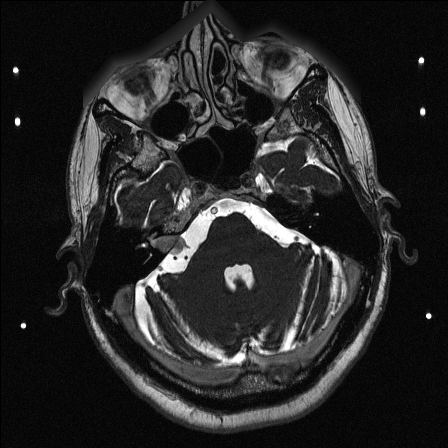
66-year-old man. Axial 1.5 T MRI through the skull base and posterior fossa, done to plan Gamma Knife treatment; right side of the patient on the left.
CISS image, slice 28/80 from the bottom; slice spacing 1.5 mm.
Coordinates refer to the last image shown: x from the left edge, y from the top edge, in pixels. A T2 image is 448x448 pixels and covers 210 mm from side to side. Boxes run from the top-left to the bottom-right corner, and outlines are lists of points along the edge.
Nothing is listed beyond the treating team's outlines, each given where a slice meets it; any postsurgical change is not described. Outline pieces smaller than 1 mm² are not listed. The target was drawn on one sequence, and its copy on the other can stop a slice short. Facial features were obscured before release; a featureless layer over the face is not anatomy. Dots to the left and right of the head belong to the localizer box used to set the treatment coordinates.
There is a right-sided vestibular schwannoma (acoustic neuroma), outline (185,245), (180,251), (167,252), (158,248), (154,245), (154,243), (156,240), (162,236), (177,235), (182,237). On this slice it is 15 mm along its longest axis and 8.3 mm across. Compared with the bright fluid it appears gray.
This level passes through the upper part of a right vestibular schwannoma (acoustic neuroma) that spans 9 mm from bottom to top.